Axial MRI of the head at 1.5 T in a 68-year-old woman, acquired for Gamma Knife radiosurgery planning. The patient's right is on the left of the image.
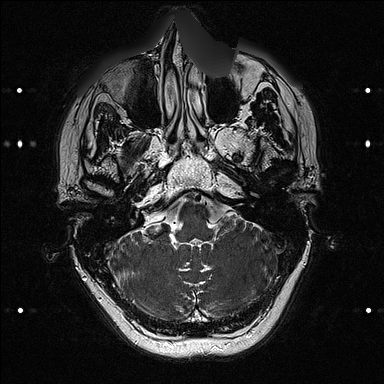
High-resolution T2-weighted image, slice 14/40 from the bottom; slice spacing 1.5 mm.
FINDINGS:
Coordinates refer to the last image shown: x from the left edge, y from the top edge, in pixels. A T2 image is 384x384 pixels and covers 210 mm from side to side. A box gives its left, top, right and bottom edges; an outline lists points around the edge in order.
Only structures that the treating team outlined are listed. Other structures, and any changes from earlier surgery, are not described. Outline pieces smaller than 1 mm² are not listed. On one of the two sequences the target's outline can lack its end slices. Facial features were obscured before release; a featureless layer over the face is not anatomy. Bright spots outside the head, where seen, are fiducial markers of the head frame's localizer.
On the patient's right side there is a vestibular schwannoma: outline (x=162, y=225), (x=162, y=229), (x=158, y=233), (x=151, y=234), (x=148, y=232), (x=148, y=227), (x=152, y=223). On this slice it is 8.5 mm along its longest axis and 6.3 mm across.
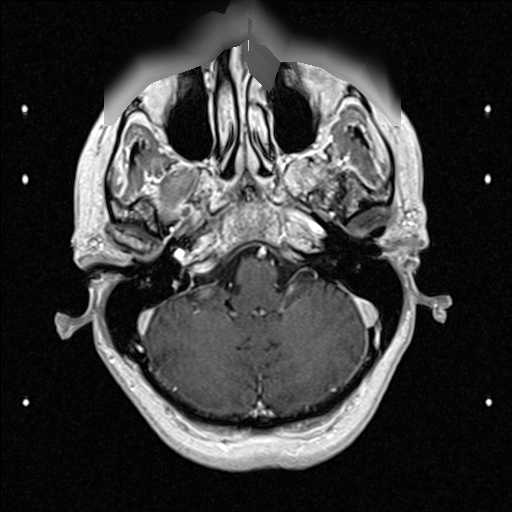
The matching T1-weighted with contrast slice (33 of 120).
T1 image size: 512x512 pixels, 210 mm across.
The tumor on this image: box x1=197, y1=288, x2=212, y2=298. On this slice it is 6.7 mm along its longest axis and 4.1 mm across. The tumor's outline begins on this slice and continues upward.
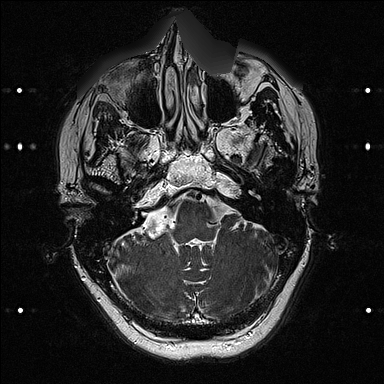
High-resolution T2-weighted, one slice higher (15/40).
The tumor on this image: outline (x=167, y=217), (x=166, y=231), (x=157, y=238), (x=149, y=239), (x=147, y=238), (x=145, y=234), (x=145, y=228), (x=149, y=221), (x=151, y=219), (x=155, y=218), (x=156, y=217), (x=158, y=217), (x=160, y=216). On this slice it is 16 mm along its longest axis and 11 mm across.
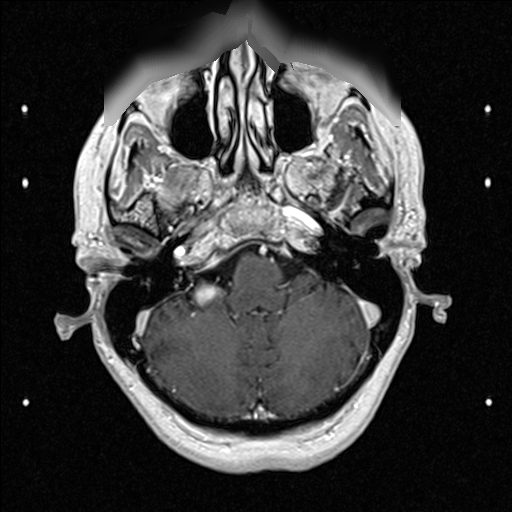
The matching T1-weighted with contrast slice (34 of 120).
The tumor on this image: outline (x=218, y=287), (x=219, y=290), (x=218, y=296), (x=209, y=304), (x=201, y=306), (x=196, y=303), (x=195, y=300), (x=194, y=290), (x=199, y=283), (x=204, y=282). On this slice it is 11 mm along its longest axis and 9.3 mm across. It is bright after contrast.
Summary:
These levels pass through the lower part of a right vestibular schwannoma that spans 20 mm from bottom to top.